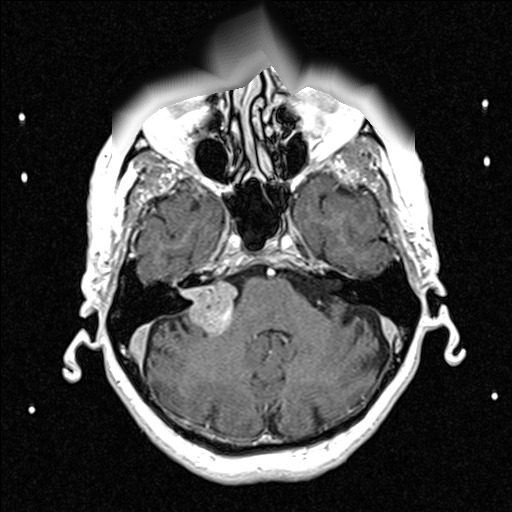
Stereotactic planning MRI (1.5 T), axial, 77-year-old female patient. Standard radiological display.
Post-gadolinium T1-weighted, slice 37 of 120 (counted upward, 1.5 mm apart).
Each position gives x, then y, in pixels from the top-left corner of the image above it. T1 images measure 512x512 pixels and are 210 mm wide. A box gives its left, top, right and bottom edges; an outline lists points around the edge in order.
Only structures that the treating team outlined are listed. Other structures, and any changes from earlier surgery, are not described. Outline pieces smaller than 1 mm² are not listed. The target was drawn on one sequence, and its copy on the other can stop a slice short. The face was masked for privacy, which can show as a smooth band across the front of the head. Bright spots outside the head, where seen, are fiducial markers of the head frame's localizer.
On the patient's right side there is a vestibular schwannoma: box {"left": 180, "top": 282, "right": 237, "bottom": 336}. It measures 25 x 22 mm on this slice (longest diameter and the width at right angles to it). The lesion enhances.
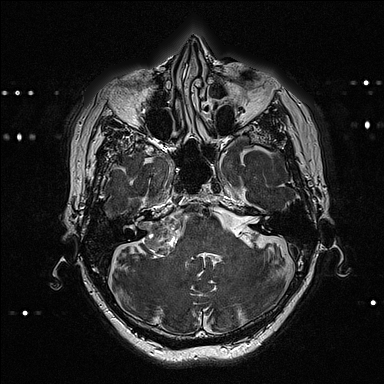
The matching T2-weighted 3D turbo spin-echo slice (27 of 40).
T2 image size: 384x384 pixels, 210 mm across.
Tumor: box {"left": 138, "top": 217, "right": 179, "bottom": 257}. It measures 24 x 21 mm on this slice (longest diameter and the width at right angles to it).
The right cochlea: box {"left": 136, "top": 216, "right": 145, "bottom": 222}.
Right vestibular schwannoma, 25 x 22 mm at its widest on T1, 18 mm craniocaudally; volume 3.6 cm³.
Over all slices, the tumor's outline comes within 1 mm of the cochlea's.